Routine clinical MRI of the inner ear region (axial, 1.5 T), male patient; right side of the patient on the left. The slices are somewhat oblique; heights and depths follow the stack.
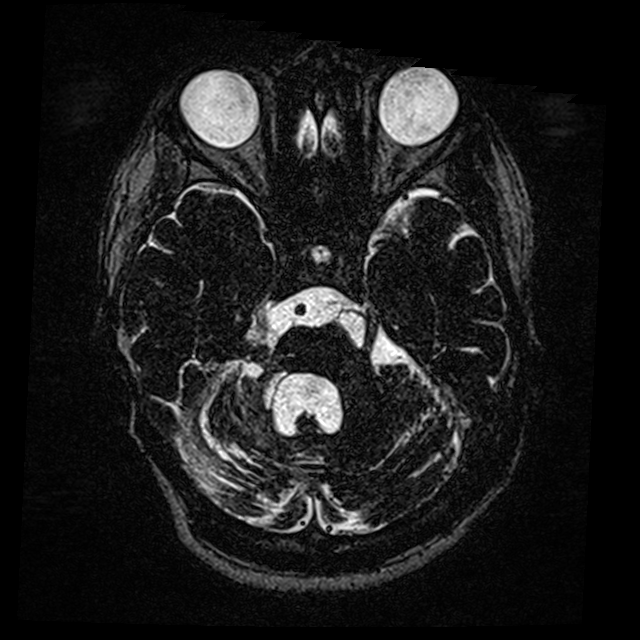
Heavily T2-weighted, slice 45 of 72 (counted upward, 0.6 mm apart).
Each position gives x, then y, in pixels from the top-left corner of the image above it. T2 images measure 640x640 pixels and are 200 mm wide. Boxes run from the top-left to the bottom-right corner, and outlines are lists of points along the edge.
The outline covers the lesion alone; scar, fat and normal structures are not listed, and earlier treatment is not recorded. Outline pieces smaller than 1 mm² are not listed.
On the patient's right side there is an acoustic neuroma (vestibular schwannoma): box {"x1": 240, "y1": 330, "x2": 269, "y2": 365}. It measures 12 x 9.4 mm on this slice (longest diameter and the width at right angles to it). Compared with the bright fluid it appears gray.
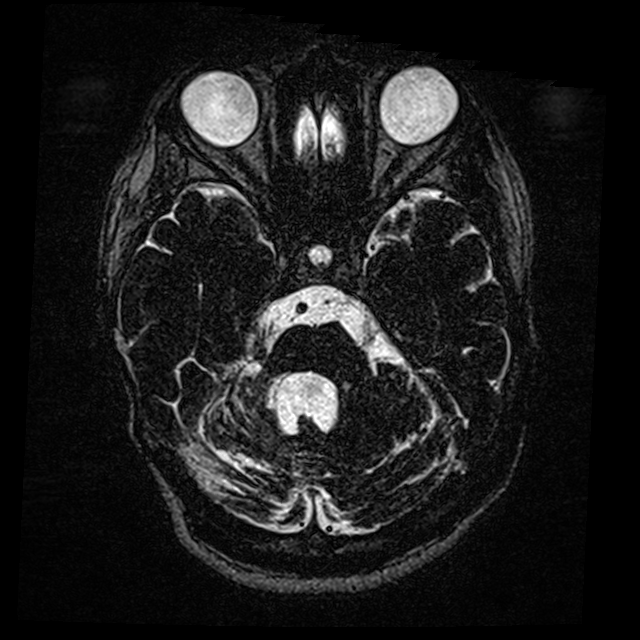
Slice 47 of 72, 1.2 mm higher.
The tumor on this image: box {"x1": 252, "y1": 342, "x2": 266, "y2": 360}. It measures 6 x 4.7 mm on this slice (longest diameter and the width at right angles to it).
These levels pass through the upper part of a right acoustic neuroma (vestibular schwannoma) that spans 13 mm from bottom to top.